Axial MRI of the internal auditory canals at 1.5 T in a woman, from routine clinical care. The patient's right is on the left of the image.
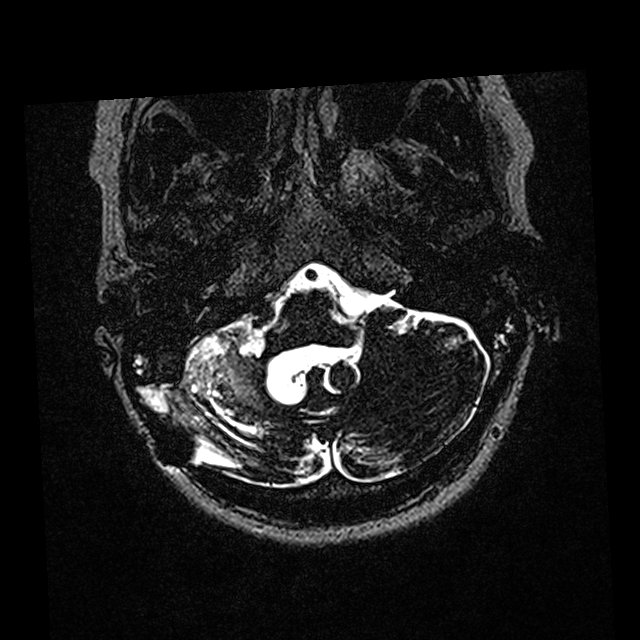
Heavily T2-weighted, slice 24 of 72 (counted upward, 0.6 mm apart).
FINDINGS:
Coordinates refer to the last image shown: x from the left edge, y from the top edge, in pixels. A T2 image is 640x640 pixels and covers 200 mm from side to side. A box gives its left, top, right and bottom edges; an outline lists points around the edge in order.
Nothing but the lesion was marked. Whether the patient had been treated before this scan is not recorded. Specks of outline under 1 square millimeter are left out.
On the patient's right side there is a vestibular schwannoma (acoustic neuroma): outline (x=257, y=301), (x=253, y=304), (x=253, y=309), (x=252, y=309), (x=252, y=314), (x=255, y=314), (x=257, y=316), (x=257, y=318), (x=255, y=320), (x=255, y=328), (x=265, y=328), (x=270, y=323), (x=272, y=323), (x=272, y=321), (x=274, y=320), (x=274, y=306), (x=272, y=306), (x=269, y=302). Longest in-plane diameter 9.2 mm, perpendicular width 8.1 mm. It is darker than the cerebrospinal fluid.
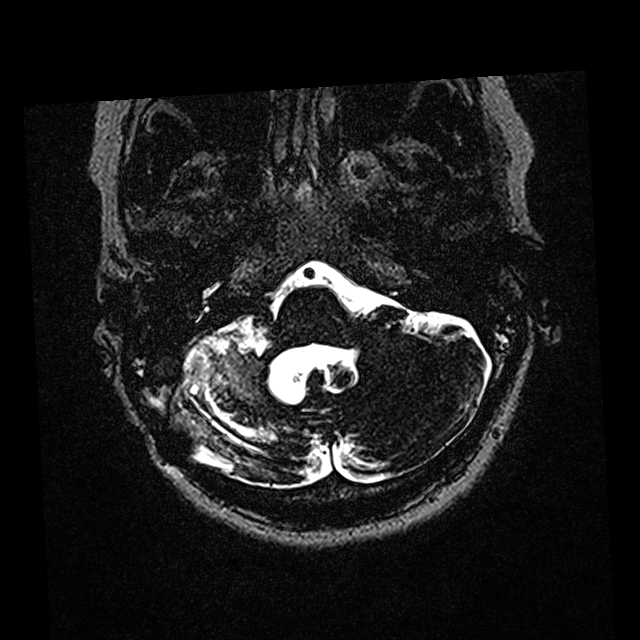
Slice 26 of 72, 1.2 mm higher.
The tumor on this image: outline (x=249, y=305), (x=248, y=311), (x=249, y=313), (x=252, y=313), (x=254, y=315), (x=255, y=325), (x=273, y=323), (x=273, y=312), (x=269, y=307), (x=271, y=303), (x=271, y=298), (x=260, y=298), (x=258, y=300), (x=255, y=300). Longest in-plane diameter 9.8 mm, perpendicular width 9.3 mm.
IMPRESSION:
These levels pass through the lower part of the tumor, which is 19 mm tall in all.